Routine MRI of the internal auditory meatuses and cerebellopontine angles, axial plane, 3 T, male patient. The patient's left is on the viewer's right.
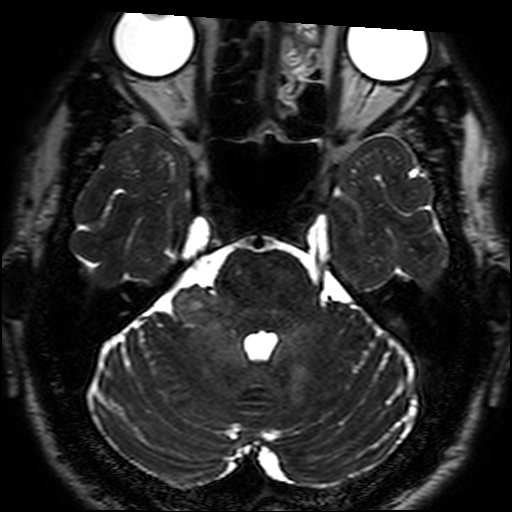
High-resolution T2-weighted (DRIVE) image, slice 51/75 from the bottom; slice spacing 0.5 mm.
Findings:
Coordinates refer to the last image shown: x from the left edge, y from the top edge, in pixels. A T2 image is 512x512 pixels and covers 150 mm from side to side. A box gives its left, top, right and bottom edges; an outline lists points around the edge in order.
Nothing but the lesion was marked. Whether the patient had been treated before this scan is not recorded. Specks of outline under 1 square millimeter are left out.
Vestibular schwannoma on the right, outline (181,290), (174,298), (174,308), (178,320), (189,326), (205,325), (215,313), (213,294), (206,288), (199,286), (193,286), (188,290). On this slice it is 13 mm along its longest axis and 12 mm across. Compared with the bright fluid it appears gray.
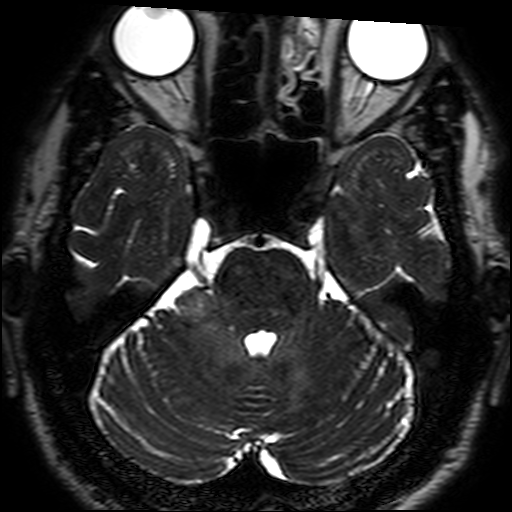
1 mm higher: slice 53/75.
The tumor on this image: outline (190,288), (181,296), (179,296), (177,307), (183,317), (190,323), (202,323), (203,320), (214,309), (213,299), (208,293), (201,289). On this slice it is 11 mm along its longest axis and 10 mm across. Compared with the bright fluid it appears gray.
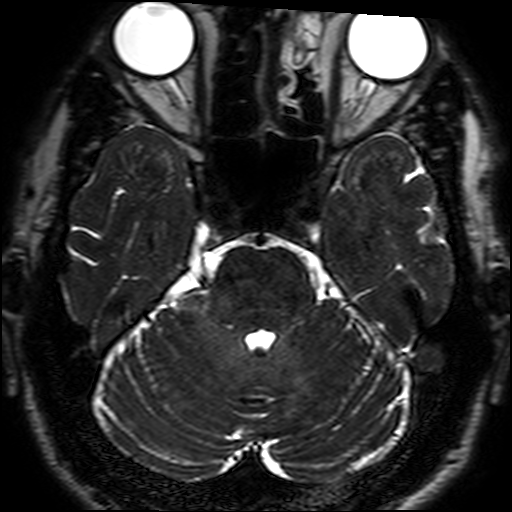
1 mm higher: slice 55/75.
The tumor on this image: box (x1=180 y1=295 x2=202 y2=311). On this slice it is 7 mm along its longest axis and 5.1 mm across.
Summary:
These levels pass through the upper part of a right vestibular schwannoma that spans 16 mm from bottom to top.